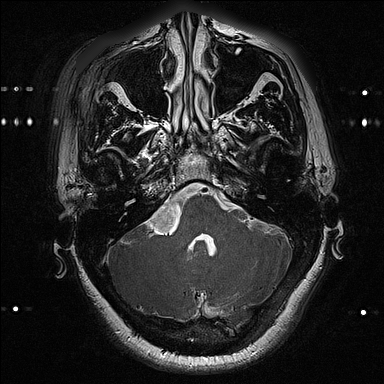
Axial MRI of the head at 1.5 T in a 54-year-old female patient, acquired for Gamma Knife radiosurgery planning. The patient's right is on the left of the image.
Thin-slice T2-weighted TSE, slice 17 of 40 (counted upward, 1.5 mm apart).
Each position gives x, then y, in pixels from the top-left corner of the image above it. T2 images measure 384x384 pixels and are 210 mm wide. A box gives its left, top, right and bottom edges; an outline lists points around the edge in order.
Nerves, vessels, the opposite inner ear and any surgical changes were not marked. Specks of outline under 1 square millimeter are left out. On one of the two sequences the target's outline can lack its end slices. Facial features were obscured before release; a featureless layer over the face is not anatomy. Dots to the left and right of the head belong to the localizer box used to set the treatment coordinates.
On the patient's right side there is a vestibular schwannoma: box (x1=150 y1=203 x2=180 y2=234). Longest in-plane diameter 17 mm, perpendicular width 16 mm.
This level passes through the lower part of a right vestibular schwannoma that spans 21 mm from bottom to top.